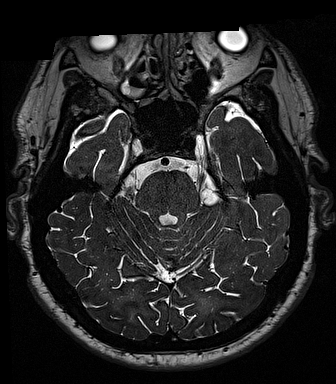
Routine clinical MRI of the inner ear region (axial, 3 T), male patient; right side of the patient on the left.
High-resolution T2-weighted (SPACE) image, slice 47/60 from the bottom; slice spacing 0.5 mm.
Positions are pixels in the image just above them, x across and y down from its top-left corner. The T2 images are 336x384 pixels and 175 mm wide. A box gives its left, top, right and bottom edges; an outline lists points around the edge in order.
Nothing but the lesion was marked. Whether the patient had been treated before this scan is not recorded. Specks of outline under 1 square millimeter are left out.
On the patient's left side there is a vestibular schwannoma: outline (203 190), (202 191), (202 197), (204 198), (204 205), (205 206), (214 205), (217 202), (217 197), (213 194), (213 191), (211 189). On this slice it is 9.6 mm along its longest axis and 8.9 mm across.
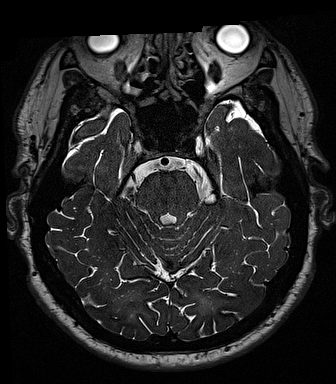
Slice 49 of 60.
Tumor: box {"x1": 206, "y1": 194, "x2": 215, "y2": 204}. On this slice it is 6.3 mm along its longest axis and 4.9 mm across.
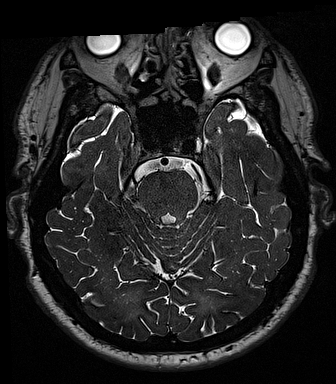
Slice 51 of 60.
Tumor: box {"x1": 203, "y1": 194, "x2": 215, "y2": 202}. On this slice it is 6.5 mm along its longest axis and 3.9 mm across.
These levels pass through the upper part of the tumor, which is 20 mm tall in all.